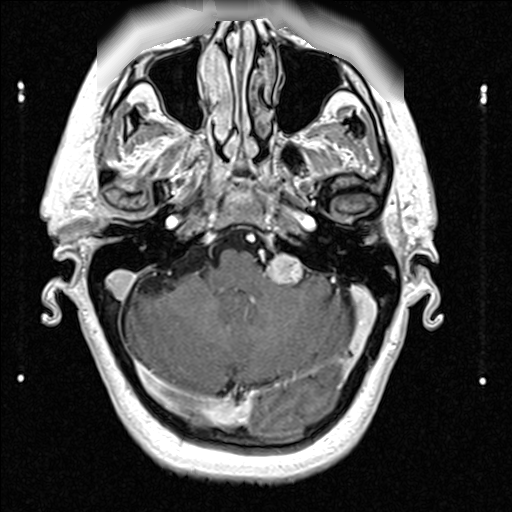
69-year-old female patient. Axial 1.5 T MRI through the skull base and posterior fossa, done to plan Gamma Knife treatment; right side of the patient on the left.
Contrast-enhanced T1-weighted, slice 32 of 120 (counted upward, 1.5 mm apart).
Findings:
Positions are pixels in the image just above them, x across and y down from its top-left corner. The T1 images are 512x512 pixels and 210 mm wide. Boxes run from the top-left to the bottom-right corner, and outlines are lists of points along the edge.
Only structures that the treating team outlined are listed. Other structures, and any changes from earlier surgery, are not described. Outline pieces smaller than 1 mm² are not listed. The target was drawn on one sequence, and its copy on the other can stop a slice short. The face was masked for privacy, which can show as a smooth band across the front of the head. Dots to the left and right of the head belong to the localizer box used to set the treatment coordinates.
Vestibular schwannoma on the left, box (x1=266 y1=253 x2=303 y2=285). On this slice it is 15 mm along its longest axis and 13 mm across. It enhances strongly and fairly evenly.
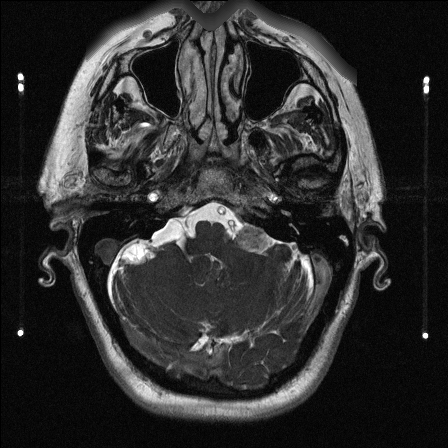
CISS image at about the same level (slice 24 of 80).
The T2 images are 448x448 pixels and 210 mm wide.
The tumor on this image: box (x1=235 y1=224 x2=267 y2=252). On this slice it is 15 mm along its longest axis and 13 mm across. Compared with the bright fluid it appears gray.
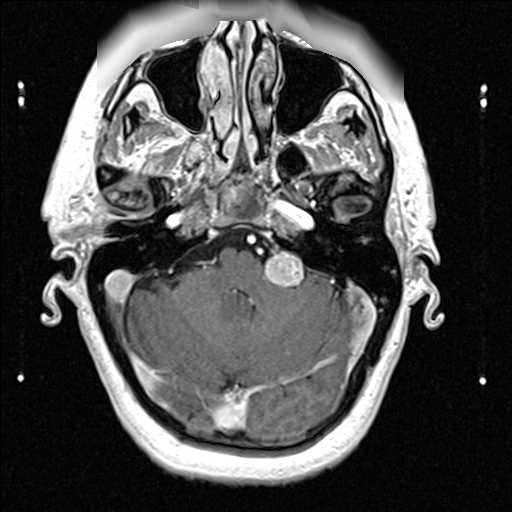
Contrast-enhanced T1-weighted, one slice higher (33/120).
The tumor on this image: box (x1=265 y1=251 x2=304 y2=288). On this slice it is 17 mm along its longest axis and 14 mm across.
Left cochlea: box (x1=314 y1=235 x2=324 y2=242).
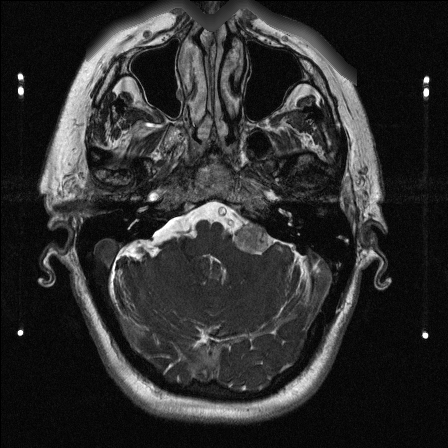
CISS image at about the same level (slice 25 of 80).
The tumor on this image: box (x1=234 y1=222 x2=268 y2=254). On this slice it is 17 mm along its longest axis and 14 mm across.
IMPRESSION:
These levels pass through the lower part of a left vestibular schwannoma that spans 21 mm from bottom to top.
At their closest over all slices, the outlines of the tumor and the cochlea are 2.7 mm apart.